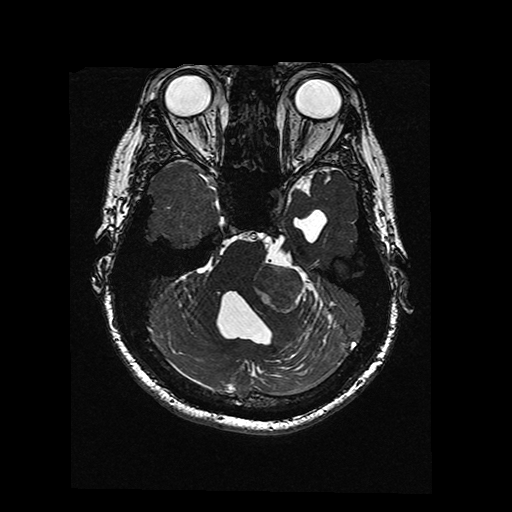
Routine clinical MRI of the inner ear region (axial, 1.5 T), male patient; right side of the patient on the left.
Heavily T2-weighted 3D FIESTA, slice 82 of 144 (counted upward, 0.4 mm apart).
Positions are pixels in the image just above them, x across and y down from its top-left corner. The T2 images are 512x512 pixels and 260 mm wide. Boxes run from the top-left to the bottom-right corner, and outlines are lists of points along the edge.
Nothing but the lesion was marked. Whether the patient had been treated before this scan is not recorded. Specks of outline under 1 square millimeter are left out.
On the patient's left side there is a vestibular schwannoma: outline (263, 262), (254, 274), (253, 287), (255, 292), (272, 310), (278, 313), (292, 312), (295, 309), (296, 300), (302, 292), (302, 277), (296, 269). It measures 29 x 24 mm on this slice (longest diameter and the width at right angles to it). Its signal is lower than that of CSF on this sequence.
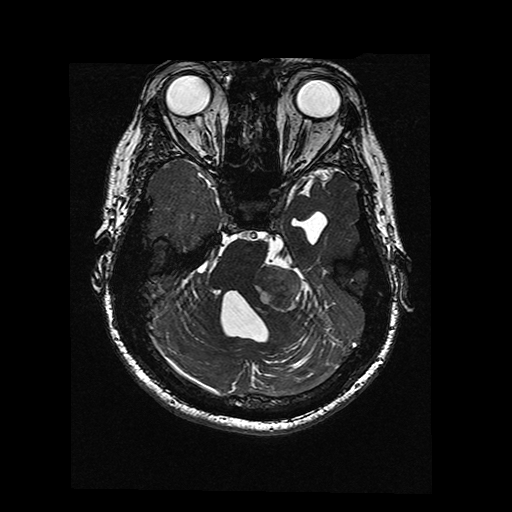
Slice 85 of 144.
Tumor: outline (261, 265), (253, 276), (253, 285), (257, 289), (258, 299), (264, 305), (267, 305), (270, 310), (275, 312), (288, 312), (294, 308), (294, 301), (301, 290), (300, 278), (296, 273), (287, 271), (283, 267). It measures 28 x 24 mm on this slice (longest diameter and the width at right angles to it).
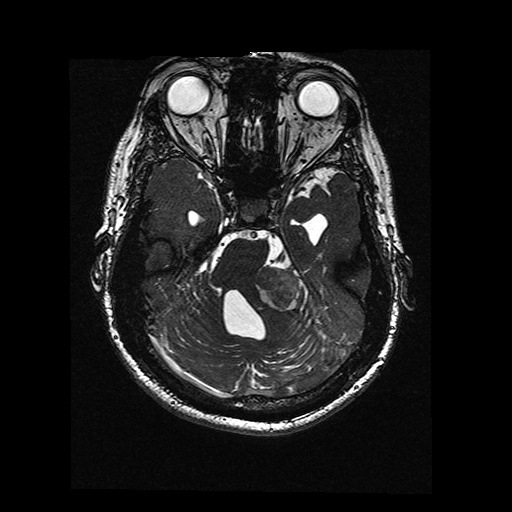
Slice 88 of 144.
Tumor: outline (261, 268), (254, 277), (256, 292), (261, 302), (274, 311), (293, 311), (299, 305), (301, 299), (298, 276), (288, 269), (282, 270), (269, 265). It measures 27 x 23 mm on this slice (longest diameter and the width at right angles to it). It is darker than the cerebrospinal fluid.
These levels pass through the upper part of a left vestibular schwannoma that spans 32 mm from bottom to top.